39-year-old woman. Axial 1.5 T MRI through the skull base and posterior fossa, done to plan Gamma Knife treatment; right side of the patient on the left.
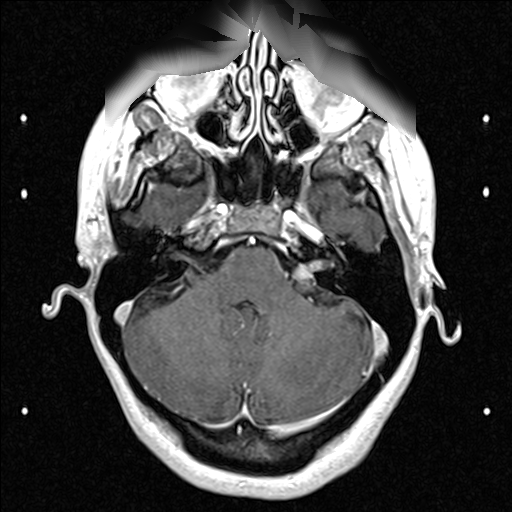
Contrast-enhanced T1-weighted, slice 42 of 120 (counted upward, 1.5 mm apart).
Findings:
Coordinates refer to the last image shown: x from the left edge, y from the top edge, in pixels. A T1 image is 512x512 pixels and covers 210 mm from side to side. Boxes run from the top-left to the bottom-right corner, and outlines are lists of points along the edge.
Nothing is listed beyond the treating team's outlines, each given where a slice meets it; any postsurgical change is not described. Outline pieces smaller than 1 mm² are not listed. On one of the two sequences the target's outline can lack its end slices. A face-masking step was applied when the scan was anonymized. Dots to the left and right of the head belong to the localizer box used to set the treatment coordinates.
Left acoustic neuroma (vestibular schwannoma): box (x1=294 y1=262 x2=319 y2=279). Longest in-plane diameter 11 mm, perpendicular width 6.3 mm. It is bright after contrast.
Cochlea on the left, box (x1=328 y1=253 x2=338 y2=262).
Impression:
This level passes through the lower part of a left acoustic neuroma (vestibular schwannoma) that spans 15 mm from bottom to top.
At their closest over all slices, the outlines of the tumor and the cochlea are 2.6 mm apart.